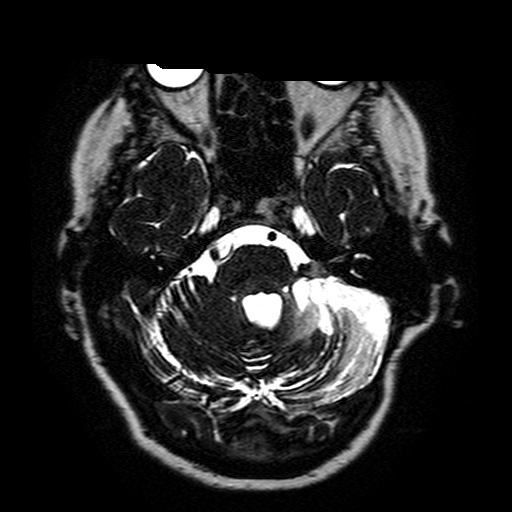
Routine clinical MRI of the inner ear region (axial, 1.5 T), woman; right side of the patient on the left.
Heavily T2-weighted, slice 45 of 72 (counted upward, 0.6 mm apart).
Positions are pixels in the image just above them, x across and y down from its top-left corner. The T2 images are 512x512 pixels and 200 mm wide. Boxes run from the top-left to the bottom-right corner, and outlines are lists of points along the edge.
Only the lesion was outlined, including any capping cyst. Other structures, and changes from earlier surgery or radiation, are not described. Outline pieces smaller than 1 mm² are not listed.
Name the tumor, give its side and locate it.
There is a left-sided vestibular schwannoma, box left=301, top=260, right=328, bottom=279. It measures 11 x 7.9 mm on this slice (longest diameter and the width at right angles to it). It is darker than the cerebrospinal fluid.
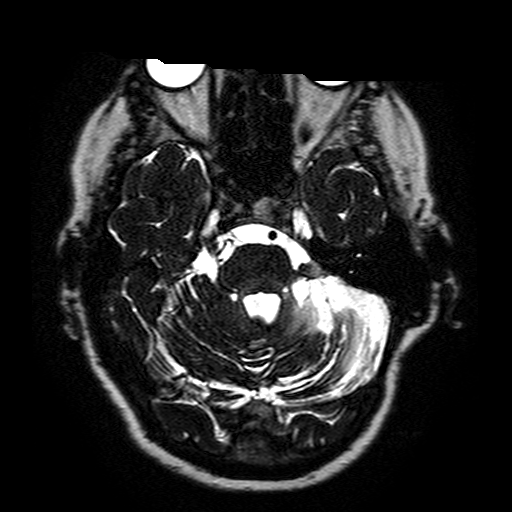
Slice 47 of 72, 1.2 mm higher.
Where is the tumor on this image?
The tumor on this image: box left=299, top=262, right=323, bottom=278. It measures 9.5 x 6.8 mm on this slice (longest diameter and the width at right angles to it). Its signal is lower than that of CSF on this sequence.
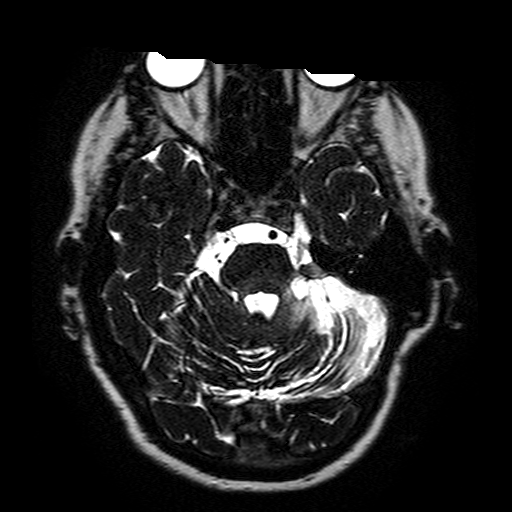
Slice 49 of 72, 1.2 mm higher.
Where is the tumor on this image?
The tumor on this image: box left=300, top=263, right=327, bottom=279. It measures 11 x 6.3 mm on this slice (longest diameter and the width at right angles to it).
These levels pass through the upper part of the tumor, which is 19 mm tall in all.